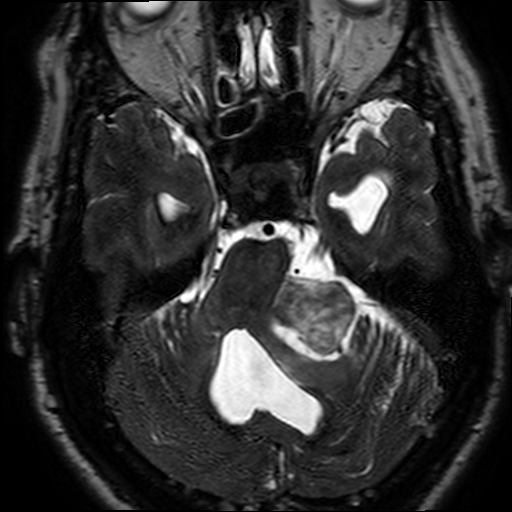
Axial 3 T MRI through the temporal bones and posterior fossa of a man; standard radiological display. The plane is angled, so extents across slices are measured along the stack.
Thin-slice T2-weighted, slice 38 of 60 (counted upward, 0.8 mm apart).
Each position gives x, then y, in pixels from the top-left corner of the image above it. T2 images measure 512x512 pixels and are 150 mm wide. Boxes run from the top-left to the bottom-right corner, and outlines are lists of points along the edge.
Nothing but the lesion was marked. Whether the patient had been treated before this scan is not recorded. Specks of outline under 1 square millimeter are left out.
Left vestibular schwannoma (acoustic neuroma): outline [285,277], [273,297], [270,314], [273,332], [302,358], [314,362], [335,360], [355,316], [354,300], [343,283], [322,282], [298,275]. It measures 28 x 25 mm on this slice (longest diameter and the width at right angles to it).
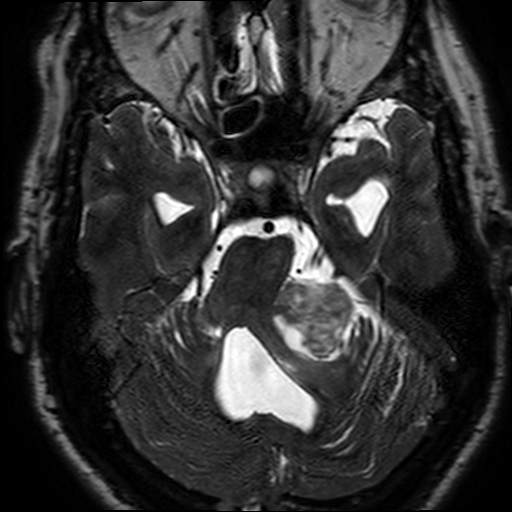
Slice 40 of 60.
Schwannoma, outline [287,280], [272,304], [274,324], [284,342], [304,360], [316,363], [338,360], [345,350], [344,336], [353,315], [349,297], [334,282]. It measures 28 x 23 mm on this slice (longest diameter and the width at right angles to it).
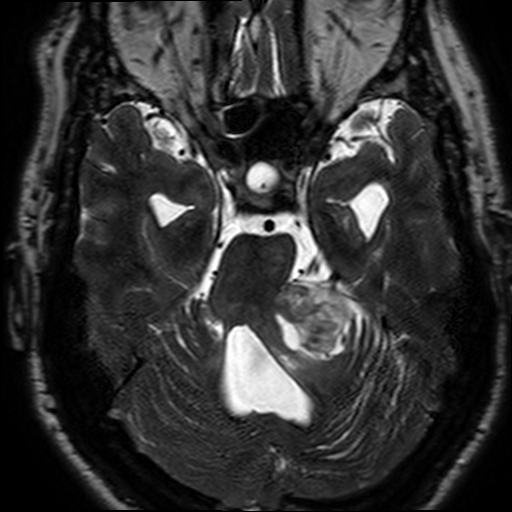
Slice 42 of 60.
Schwannoma, outline [290,282], [278,294], [273,305], [273,319], [288,350], [300,350], [310,358], [332,360], [346,349], [354,328], [351,304], [345,298], [309,283]. It measures 26 x 23 mm on this slice (longest diameter and the width at right angles to it).
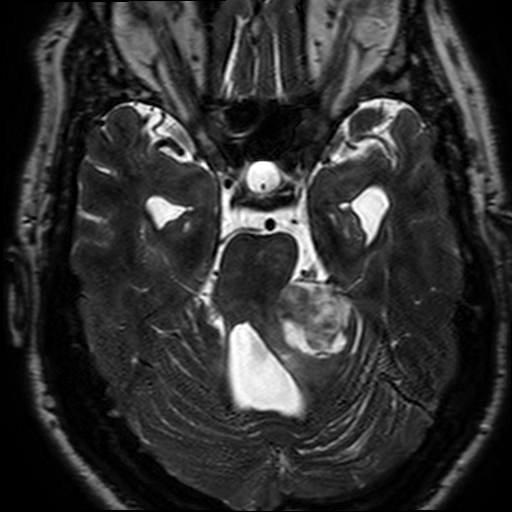
Slice 44 of 60.
Schwannoma, outline [286,284], [273,301], [275,320], [286,343], [293,351], [300,350], [312,360], [333,360], [347,346], [353,322], [351,305], [336,288], [326,283], [299,280]. It measures 26 x 22 mm on this slice (longest diameter and the width at right angles to it).
These levels pass through the upper part of the tumor, which is 33 mm tall in all.